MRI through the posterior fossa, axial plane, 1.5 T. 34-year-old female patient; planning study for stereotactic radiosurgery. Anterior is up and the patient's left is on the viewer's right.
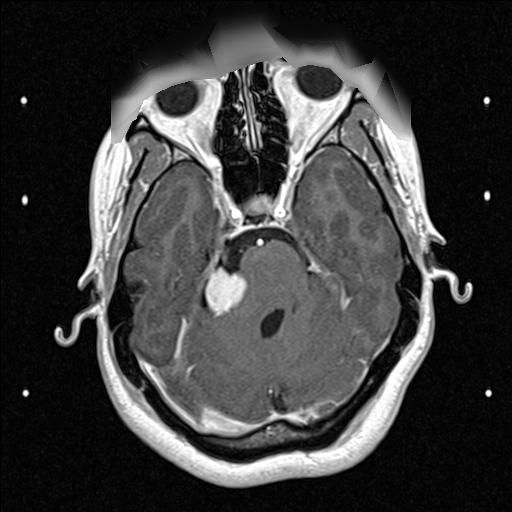
Contrast-enhanced T1-weighted image, slice 48/120 from the bottom; slice spacing 1.5 mm.
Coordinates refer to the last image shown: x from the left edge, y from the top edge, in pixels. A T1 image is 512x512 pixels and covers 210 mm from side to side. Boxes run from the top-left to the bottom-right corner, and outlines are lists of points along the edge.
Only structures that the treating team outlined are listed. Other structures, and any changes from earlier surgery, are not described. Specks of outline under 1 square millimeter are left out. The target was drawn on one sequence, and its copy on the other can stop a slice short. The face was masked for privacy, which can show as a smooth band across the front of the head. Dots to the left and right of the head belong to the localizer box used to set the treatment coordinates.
On the patient's right side there is a vestibular schwannoma: outline (224, 313), (214, 312), (211, 309), (206, 293), (209, 277), (220, 268), (223, 268), (229, 275), (234, 273), (240, 276), (247, 284), (243, 297), (237, 306). It measures 19 x 16 mm on this slice (longest diameter and the width at right angles to it). Enhancement is strong and mostly uniform.
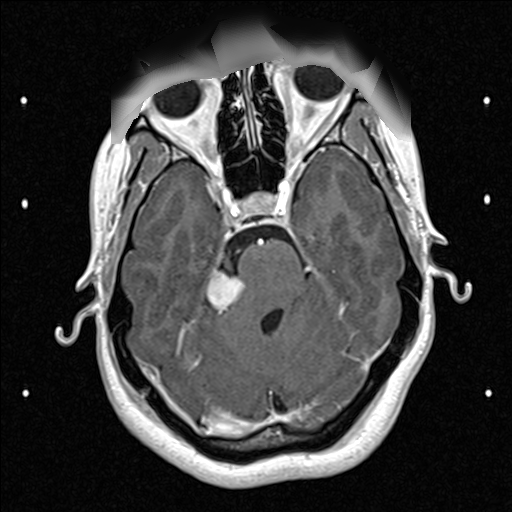
Slice 49 of 120, contrast-enhanced T1-weighted.
Schwannoma, outline (224, 311), (218, 310), (213, 306), (207, 294), (208, 286), (212, 276), (219, 272), (224, 273), (230, 278), (238, 278), (245, 285), (238, 300), (228, 306), (227, 310). It measures 16 x 16 mm on this slice (longest diameter and the width at right angles to it).
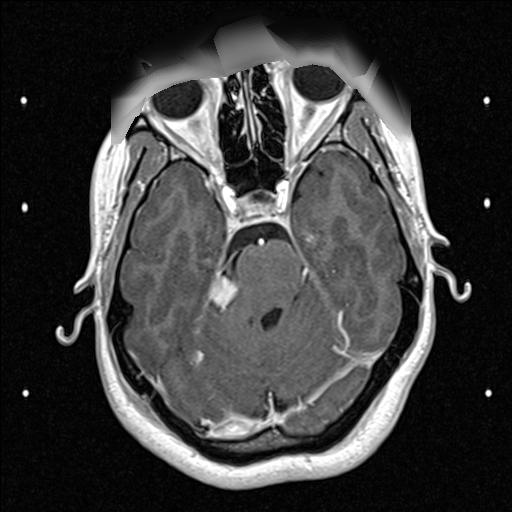
Slice 50 of 120, contrast-enhanced T1-weighted.
Schwannoma, outline (218, 277), (224, 276), (231, 282), (234, 282), (238, 286), (238, 291), (236, 295), (227, 305), (221, 306), (217, 305), (210, 296), (211, 286). It measures 13 x 12 mm on this slice (longest diameter and the width at right angles to it). It enhances strongly and fairly evenly.
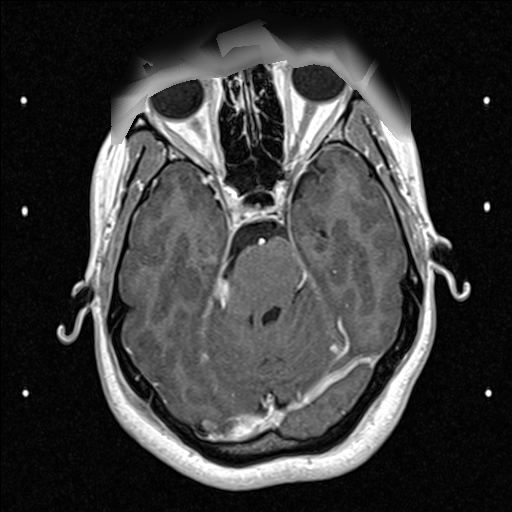
Slice 51 of 120, contrast-enhanced T1-weighted.
Schwannoma, outline (226, 299), (217, 297), (216, 296), (217, 286), (223, 280), (228, 282), (229, 285), (229, 296). It measures 7.9 x 6.1 mm on this slice (longest diameter and the width at right angles to it). It enhances and is brighter than brain. This is the highest slice with a tumor outline.
These levels pass through the upper part of a right vestibular schwannoma that spans 28 mm from bottom to top.